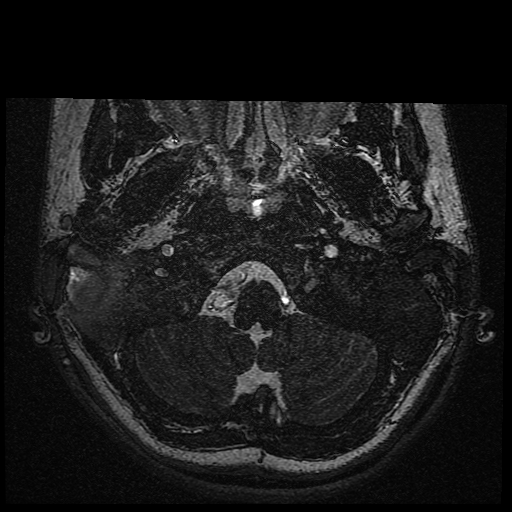
Routine MRI of the internal auditory meatuses and cerebellopontine angles, axial plane, 1.5 T, woman. The patient's left is on the viewer's right.
FIESTA image, slice 6/96 from the bottom; slice spacing 0.4 mm.
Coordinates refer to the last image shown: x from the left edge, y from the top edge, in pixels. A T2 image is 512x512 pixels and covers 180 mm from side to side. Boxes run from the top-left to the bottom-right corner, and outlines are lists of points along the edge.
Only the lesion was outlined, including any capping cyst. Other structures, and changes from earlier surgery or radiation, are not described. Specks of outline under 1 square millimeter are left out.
On the patient's right side there is a vestibular schwannoma: box [225, 279, 239, 300]. Longest in-plane diameter 7.5 mm, perpendicular width 5.9 mm. It is darker than the cerebrospinal fluid.
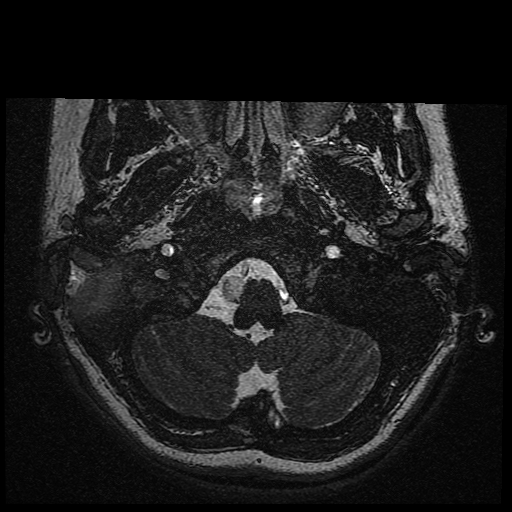
Slice 9 of 96, 1.2 mm higher.
Tumor: box [221, 276, 246, 302]. Longest in-plane diameter 11 mm, perpendicular width 11 mm.
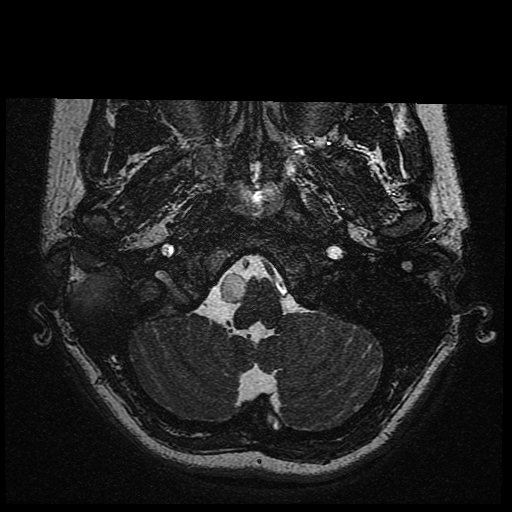
Slice 12 of 96, 1.2 mm higher.
Tumor: box [221, 274, 246, 303]. Longest in-plane diameter 12 mm, perpendicular width 10 mm.
These levels pass through the lower part of a right vestibular schwannoma that spans 33 mm from bottom to top.